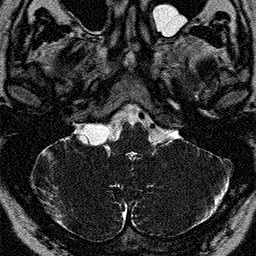
Axial 1 T MRI through the temporal bones and posterior fossa of a man; standard radiological display.
Thin-slice T2-weighted image, slice 7/40 from the bottom; slice spacing 0.8 mm.
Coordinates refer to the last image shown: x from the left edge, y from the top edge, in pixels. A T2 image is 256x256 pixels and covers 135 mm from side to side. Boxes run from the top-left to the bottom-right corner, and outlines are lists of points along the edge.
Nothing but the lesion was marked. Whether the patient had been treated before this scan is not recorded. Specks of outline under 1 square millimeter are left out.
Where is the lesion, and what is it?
There is a right-sided vestibular schwannoma (acoustic neuroma), box {"x1": 74, "y1": 124, "x2": 110, "y2": 147}. It measures 19 x 13 mm on this slice (longest diameter and the width at right angles to it).
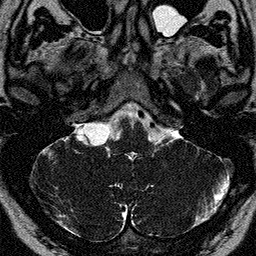
Slice 8 of 40, 0.8 mm higher.
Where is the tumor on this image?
Schwannoma, box {"x1": 74, "y1": 122, "x2": 112, "y2": 147}. It measures 20 x 14 mm on this slice (longest diameter and the width at right angles to it).
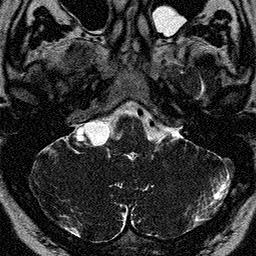
Slice 9 of 40, 0.8 mm higher.
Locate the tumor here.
Schwannoma, box {"x1": 75, "y1": 121, "x2": 112, "y2": 148}. It measures 20 x 15 mm on this slice (longest diameter and the width at right angles to it).
These levels pass through the lower part of a right vestibular schwannoma (acoustic neuroma) that spans 28 mm from bottom to top.